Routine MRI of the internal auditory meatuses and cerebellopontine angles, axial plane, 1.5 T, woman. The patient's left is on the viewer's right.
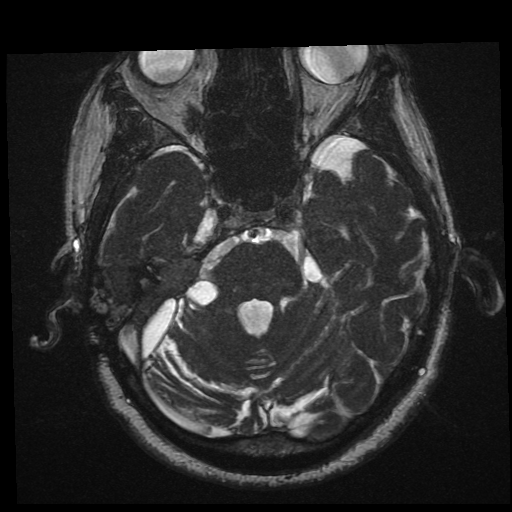
FIESTA, slice 55 of 64 (counted upward, 0.5 mm apart).
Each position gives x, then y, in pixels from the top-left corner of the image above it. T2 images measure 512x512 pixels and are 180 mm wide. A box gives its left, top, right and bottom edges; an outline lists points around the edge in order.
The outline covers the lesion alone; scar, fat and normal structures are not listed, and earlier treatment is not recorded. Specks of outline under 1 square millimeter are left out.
There is a right-sided acoustic neuroma (vestibular schwannoma), outline (x=200, y=263), (x=193, y=260), (x=182, y=260), (x=165, y=266), (x=161, y=271), (x=160, y=293), (x=164, y=296), (x=178, y=296), (x=183, y=294), (x=190, y=287), (x=190, y=284), (x=195, y=280), (x=196, y=275), (x=200, y=271). It measures 18 x 12 mm on this slice (longest diameter and the width at right angles to it). It is darker than the cerebrospinal fluid.
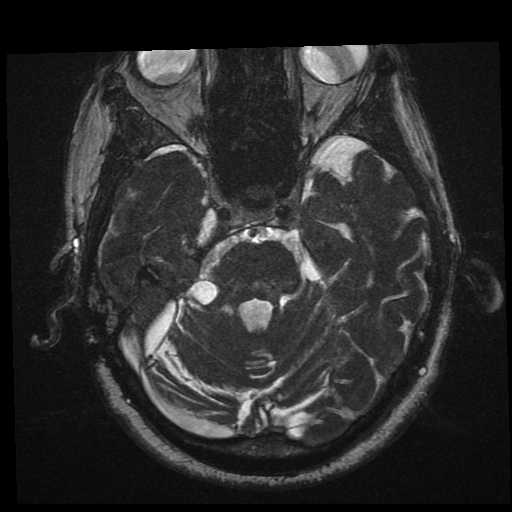
Slice 57 of 64, 1 mm higher.
Tumor: outline (x=199, y=262), (x=194, y=262), (x=192, y=258), (x=185, y=259), (x=179, y=276), (x=179, y=288), (x=187, y=288), (x=193, y=285), (x=200, y=273). It measures 12 x 7.7 mm on this slice (longest diameter and the width at right angles to it). Its signal is lower than that of CSF on this sequence.
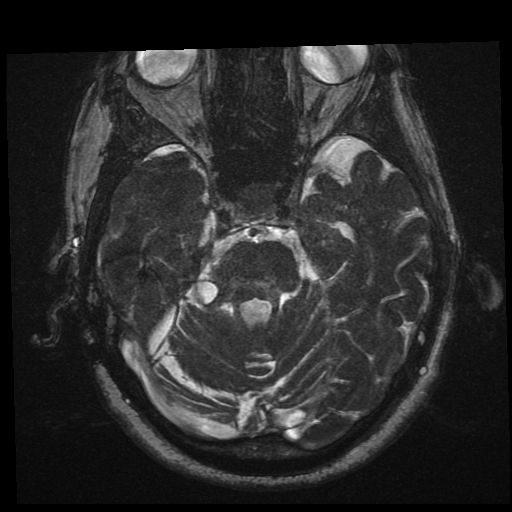
Slice 59 of 64, 1 mm higher.
Tumor: box x1=185, y1=266, x2=199, y2=282. It measures 7.2 x 5.4 mm on this slice (longest diameter and the width at right angles to it). The tumor's outline ends on this slice.
These levels pass through the upper part of a right acoustic neuroma (vestibular schwannoma) that spans 12 mm from bottom to top.